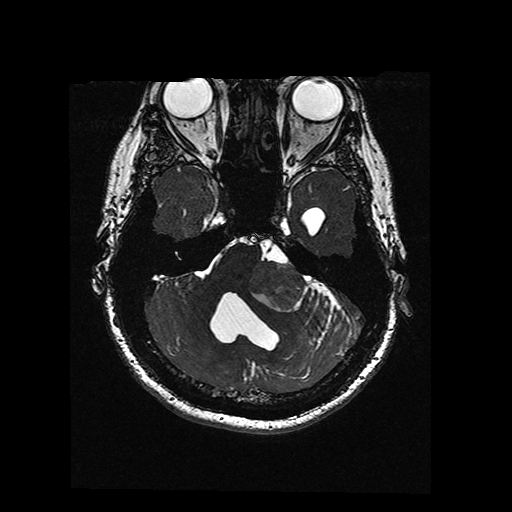
Routine MRI of the internal auditory meatuses and cerebellopontine angles, axial plane, 1.5 T, male patient. The patient's left is on the viewer's right.
FIESTA image, slice 74/144 from the bottom; slice spacing 0.4 mm.
FINDINGS:
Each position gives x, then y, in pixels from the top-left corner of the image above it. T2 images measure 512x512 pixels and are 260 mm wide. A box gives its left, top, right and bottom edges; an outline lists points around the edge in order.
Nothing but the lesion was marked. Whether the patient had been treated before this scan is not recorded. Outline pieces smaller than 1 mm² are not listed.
Left acoustic neuroma (vestibular schwannoma): box {"x1": 249, "y1": 261, "x2": 305, "y2": 311}. On this slice it is 30 mm along its longest axis and 26 mm across. Compared with the bright fluid it appears gray.
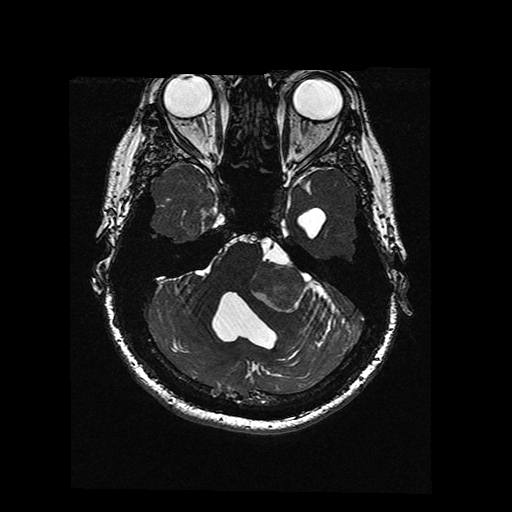
1.2 mm higher: slice 77/144.
Schwannoma, box {"x1": 249, "y1": 261, "x2": 305, "y2": 313}. On this slice it is 30 mm along its longest axis and 27 mm across. Compared with the bright fluid it appears gray.
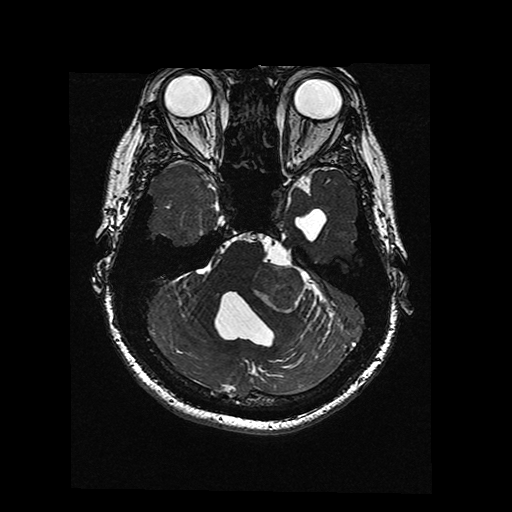
1.2 mm higher: slice 80/144.
Schwannoma, box {"x1": 252, "y1": 263, "x2": 304, "y2": 315}. On this slice it is 30 mm along its longest axis and 27 mm across.
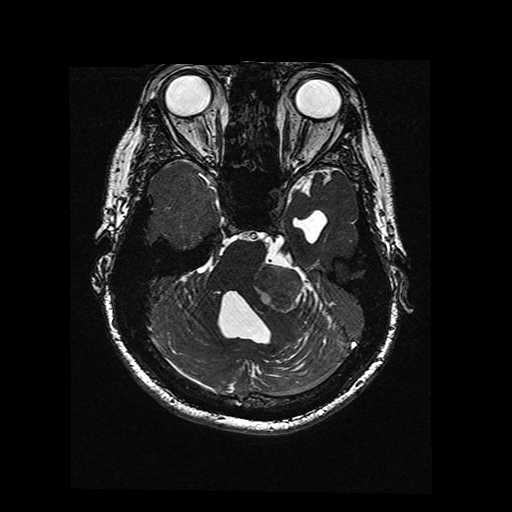
1.2 mm higher: slice 83/144.
Schwannoma, box {"x1": 253, "y1": 262, "x2": 302, "y2": 313}. On this slice it is 29 mm along its longest axis and 24 mm across.
IMPRESSION:
These levels pass through the middle part of the tumor, which is 32 mm tall in all.